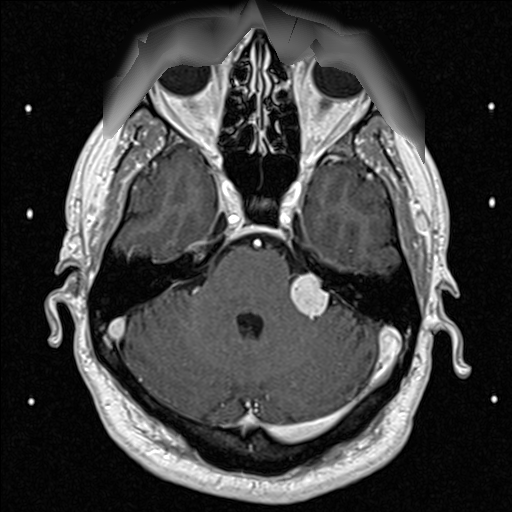
Axial MRI of the head at 1.5 T in a 64-year-old male patient, acquired for Gamma Knife radiosurgery planning. The patient's right is on the left of the image.
Slice 37 of 120, contrast-enhanced T1-weighted (1.5 mm spacing, numbered from below).
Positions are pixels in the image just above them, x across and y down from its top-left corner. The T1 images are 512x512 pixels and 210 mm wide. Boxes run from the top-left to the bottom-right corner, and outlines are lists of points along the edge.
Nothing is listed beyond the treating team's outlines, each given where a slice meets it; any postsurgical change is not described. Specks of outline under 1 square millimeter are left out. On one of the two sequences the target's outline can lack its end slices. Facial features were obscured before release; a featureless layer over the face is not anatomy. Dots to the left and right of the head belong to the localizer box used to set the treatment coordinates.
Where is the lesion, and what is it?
Left acoustic neuroma (vestibular schwannoma): box x1=291, y1=273, x2=329, y2=316. On this slice it is 18 mm along its longest axis and 14 mm across. The lesion enhances fairly homogeneously.
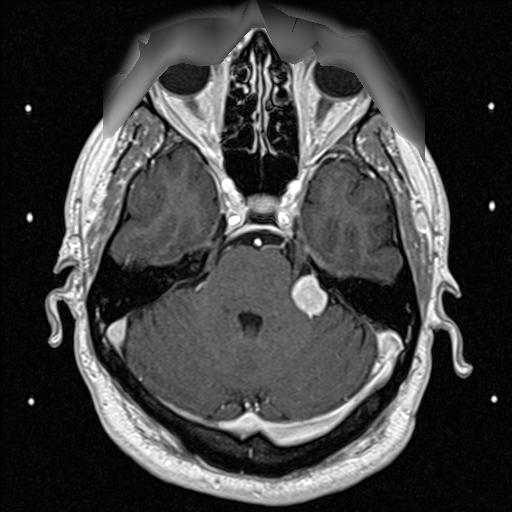
Contrast-enhanced T1-weighted, one slice higher (38/120).
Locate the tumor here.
Tumor: box x1=292, y1=275, x2=327, y2=315. On this slice it is 16 mm along its longest axis and 13 mm across.
These levels pass through the upper part of a left acoustic neuroma (vestibular schwannoma) that spans 16 mm from bottom to top.